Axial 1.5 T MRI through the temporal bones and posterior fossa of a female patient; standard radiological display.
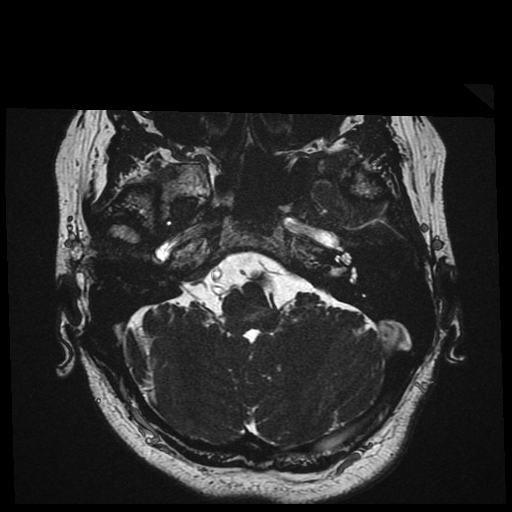
Slice 28 of 64, heavily T2-weighted 3D FIESTA (0.5 mm spacing, numbered from below).
Findings:
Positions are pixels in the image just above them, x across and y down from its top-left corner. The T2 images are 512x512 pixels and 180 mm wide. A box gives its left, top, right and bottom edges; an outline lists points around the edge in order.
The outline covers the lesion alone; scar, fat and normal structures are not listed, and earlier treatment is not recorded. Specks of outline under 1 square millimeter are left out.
There is a left-sided vestibular schwannoma, box x1=324, y1=266, x2=331, y2=274. It measures 3.5 x 2.9 mm on this slice (longest diameter and the width at right angles to it). The tumor's outline begins on this slice and continues upward.
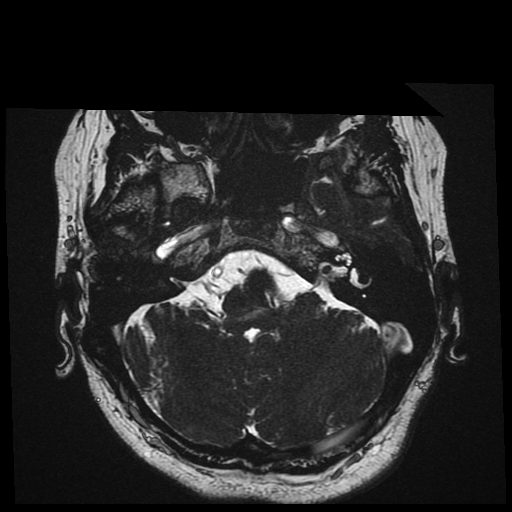
1 mm higher: slice 30/64.
Tumor: box x1=322, y1=264, x2=336, y2=280. It measures 6.6 x 4 mm on this slice (longest diameter and the width at right angles to it).
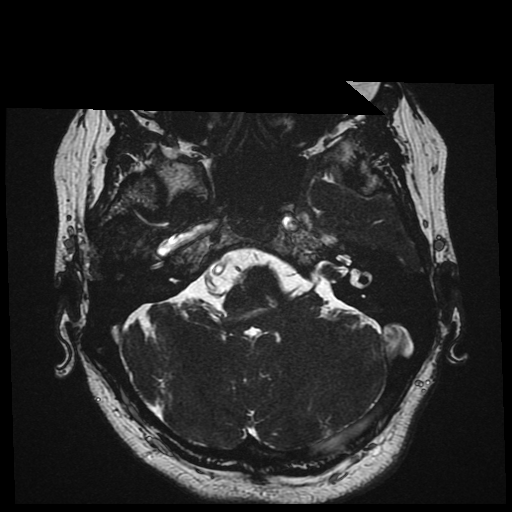
1 mm higher: slice 32/64.
Tumor: outline (x=322, y=265), (x=322, y=269), (x=320, y=270), (x=320, y=274), (x=322, y=274), (x=324, y=277), (x=326, y=277), (x=328, y=279), (x=328, y=281), (x=342, y=279), (x=342, y=273), (x=337, y=272), (x=330, y=265). It measures 8.5 x 5.1 mm on this slice (longest diameter and the width at right angles to it).
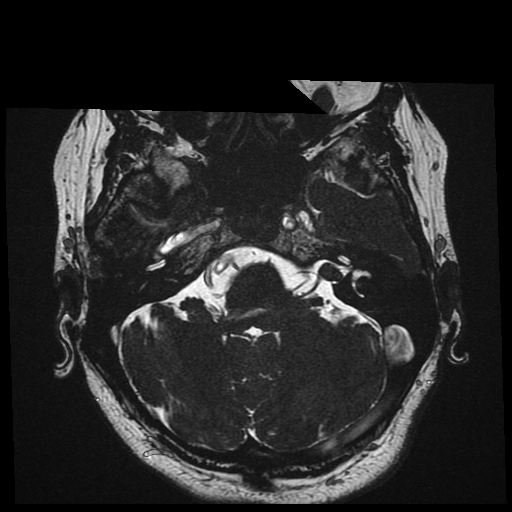
1 mm higher: slice 34/64.
Tumor: outline (x=321, y=265), (x=321, y=267), (x=319, y=268), (x=319, y=273), (x=324, y=279), (x=328, y=280), (x=329, y=282), (x=339, y=282), (x=342, y=280), (x=343, y=274), (x=333, y=264), (x=327, y=263), (x=327, y=264). It measures 9.1 x 6.4 mm on this slice (longest diameter and the width at right angles to it). Compared with the bright fluid it appears gray.
Summary:
Left vestibular schwannoma, 9.1 x 6.4 mm at its widest on T2, 7.5 mm craniocaudally; volume 0.19 cm³.